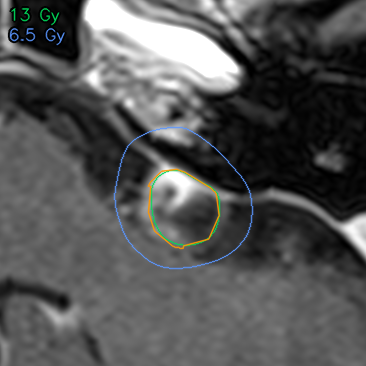
Gamma Knife treatment plan for a 56-year-old male patient, shown on enlarged axial MRI (50 mm across). The patient's right is on the left of the image.
Lower level, T1-weighted with contrast.
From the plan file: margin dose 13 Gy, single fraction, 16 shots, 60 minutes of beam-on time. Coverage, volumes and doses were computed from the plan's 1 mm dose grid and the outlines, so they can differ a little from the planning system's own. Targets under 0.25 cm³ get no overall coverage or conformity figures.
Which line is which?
Orange: the target, a left acoustic neuroma (vestibular schwannoma). Green: the 13 Gy prescription isodose line. Blue: the 6.5 Gy line, half the prescription. On this slice about 96% of the target is inside the prescription isodose.
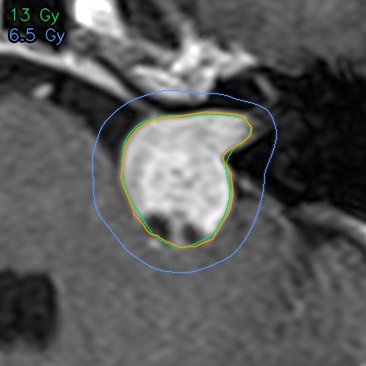
T1-weighted with contrast, largest cross-section of the target.
On this slice about 96% of the target is inside the prescription isodose.
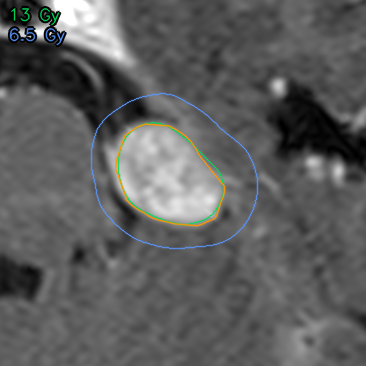
Upper level, T1-weighted with contrast.
On this slice about 97% of the target is inside the prescription isodose.
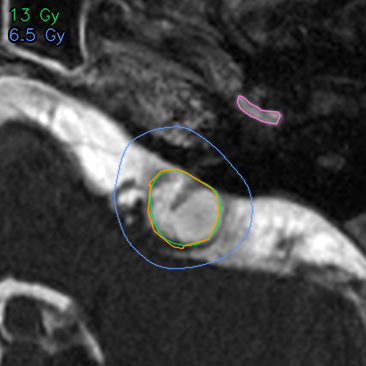
Cochlear level, CISS.
The pink line outlines the left cochlea. On this slice about 96% of the target is inside the prescription isodose. On this slice the 6.5 Gy line does not reach the cochlea.
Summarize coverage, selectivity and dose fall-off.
The target volume is 2.6 cm³ and the prescription isodose volume is 2.5 cm³. Coverage is about 95% and selectivity about 0.97, for a Paddick conformity index of about 0.92. The gradient index is about 2.8. The maximum dose is about 25 Gy, so the prescription falls on the 52% isodose.
Whole-cochlea dose: mean ~4.1 Gy, maximum ~6.9 Gy.